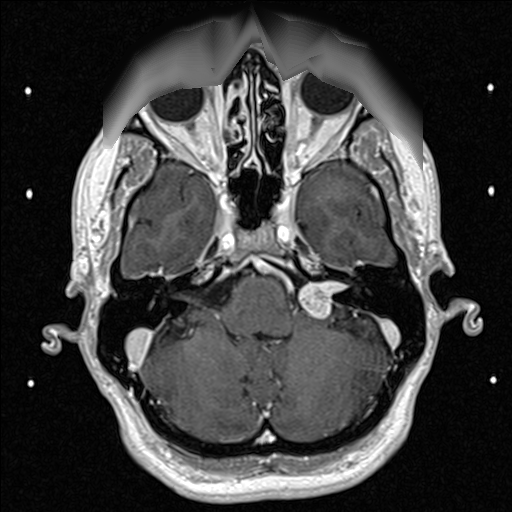
Stereotactic planning MRI (1.5 T), axial, 53-year-old man. Standard radiological display.
T1-weighted with contrast, slice 35 of 120 (counted upward, 1.5 mm apart).
Findings:
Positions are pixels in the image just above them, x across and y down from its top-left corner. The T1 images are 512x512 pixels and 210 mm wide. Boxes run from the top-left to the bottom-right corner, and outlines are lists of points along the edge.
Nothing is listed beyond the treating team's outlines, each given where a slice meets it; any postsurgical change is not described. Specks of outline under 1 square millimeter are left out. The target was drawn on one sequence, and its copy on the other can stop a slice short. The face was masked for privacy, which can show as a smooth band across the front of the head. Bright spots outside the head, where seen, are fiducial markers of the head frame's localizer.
Left vestibular schwannoma (acoustic neuroma): box (x1=298 y1=281 x2=348 y2=320). It measures 21 x 16 mm on this slice (longest diameter and the width at right angles to it). It enhances and is brighter than brain.
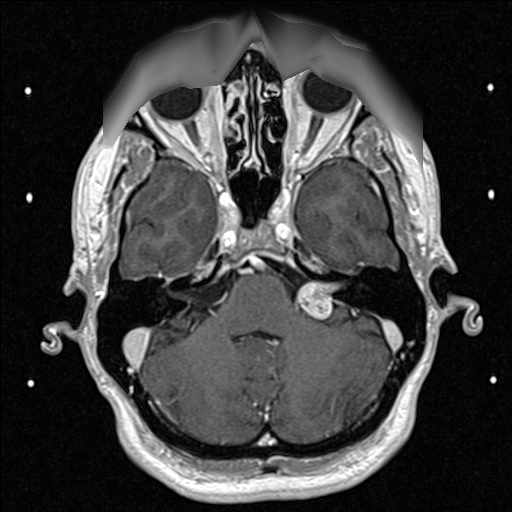
Slice 36 of 120, T1-weighted with contrast.
Tumor: box (x1=297 y1=282 x2=339 y2=320). It measures 18 x 17 mm on this slice (longest diameter and the width at right angles to it).
Summary:
Largest axial size 21 x 16 mm, craniocaudal extent 14 mm, volume 1.5 cm³ (from the T1 outlines on all slices).